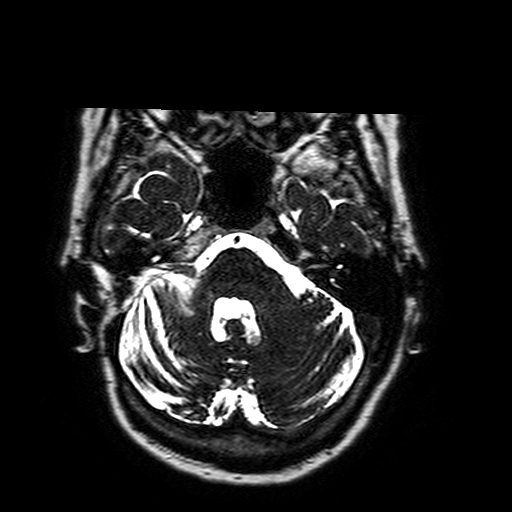
Axial 1.5 T MRI through the temporal bones and posterior fossa of a female patient; standard radiological display.
T2-weighted 3D DRIVE, slice 44 of 72 (counted upward, 0.6 mm apart).
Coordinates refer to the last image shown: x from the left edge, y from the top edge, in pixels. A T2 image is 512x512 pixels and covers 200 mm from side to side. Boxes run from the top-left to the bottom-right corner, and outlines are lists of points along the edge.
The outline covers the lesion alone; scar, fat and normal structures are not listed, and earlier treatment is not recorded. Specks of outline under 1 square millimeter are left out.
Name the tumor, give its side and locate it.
Right vestibular schwannoma: outline [172, 266], [172, 270], [176, 270], [177, 272], [182, 272], [184, 275], [187, 275], [189, 278], [194, 278], [195, 276], [197, 276], [197, 268], [194, 266], [191, 266], [191, 265], [173, 265]. It measures 10 x 5 mm on this slice (longest diameter and the width at right angles to it). Its signal is lower than that of CSF on this sequence.
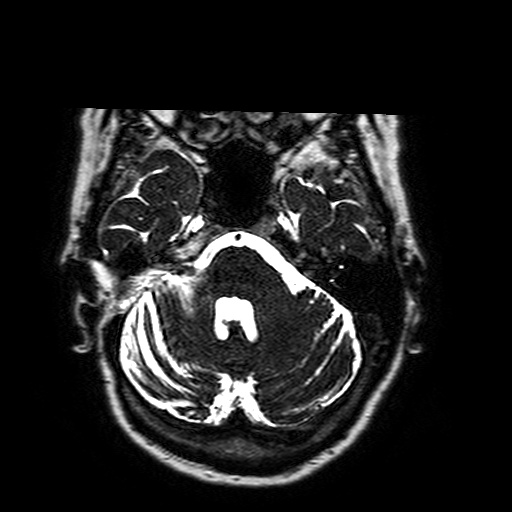
Slice 46 of 72, 1.2 mm higher.
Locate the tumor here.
The tumor on this image: outline [171, 266], [171, 270], [181, 271], [182, 275], [187, 275], [189, 277], [195, 275], [195, 273], [196, 273], [196, 269], [194, 267], [191, 267], [187, 264], [173, 264]. It measures 10 x 4.6 mm on this slice (longest diameter and the width at right angles to it).
These levels pass through the upper part of a right vestibular schwannoma that spans 6 mm from bottom to top.